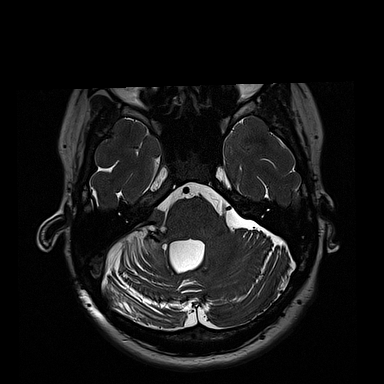
Routine clinical MRI of the inner ear region (axial, 3 T), woman; right side of the patient on the left.
High-resolution T2-weighted (SPACE), slice 39 of 60 (counted upward, 0.5 mm apart).
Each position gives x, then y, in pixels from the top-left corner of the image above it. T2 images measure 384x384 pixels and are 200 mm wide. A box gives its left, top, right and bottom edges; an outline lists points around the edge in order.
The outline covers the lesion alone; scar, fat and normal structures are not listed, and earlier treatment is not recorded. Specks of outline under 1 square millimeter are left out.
There is a right-sided vestibular schwannoma (acoustic neuroma), outline [154, 210], [150, 216], [149, 222], [150, 222], [150, 224], [158, 227], [163, 223], [163, 221], [165, 219], [165, 212], [161, 211], [161, 210]. It measures 9.9 x 8.4 mm on this slice (longest diameter and the width at right angles to it). It is darker than the cerebrospinal fluid.
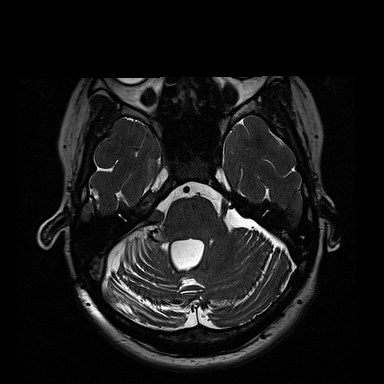
Slice 41 of 60, 1 mm higher.
Tumor: outline [163, 212], [161, 212], [160, 210], [155, 209], [152, 212], [152, 214], [150, 214], [149, 218], [146, 221], [144, 221], [144, 224], [159, 225], [159, 223], [161, 223], [164, 219]. It measures 12 x 8.1 mm on this slice (longest diameter and the width at right angles to it).
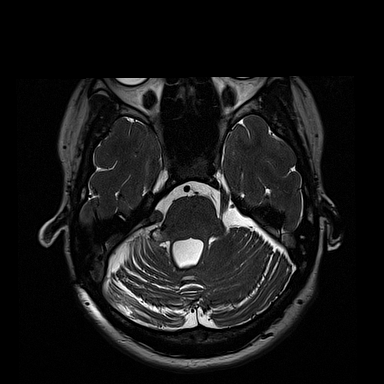
Slice 43 of 60, 1 mm higher.
Tumor: outline [163, 213], [161, 211], [156, 211], [155, 210], [149, 216], [149, 218], [142, 221], [142, 224], [144, 224], [145, 226], [151, 226], [151, 225], [154, 225], [158, 222], [161, 222], [163, 219]. It measures 12 x 6.9 mm on this slice (longest diameter and the width at right angles to it).
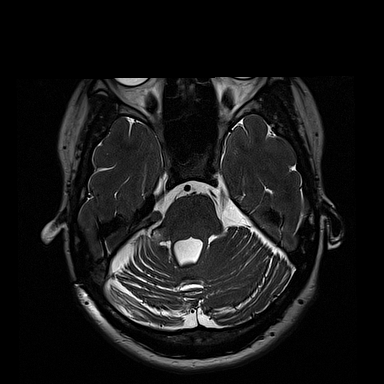
Slice 45 of 60, 1 mm higher.
Tumor: outline [160, 212], [152, 212], [152, 216], [150, 218], [147, 218], [147, 220], [144, 221], [143, 226], [146, 228], [149, 228], [154, 223], [156, 223], [156, 221], [160, 221], [162, 218]. It measures 12 x 6.1 mm on this slice (longest diameter and the width at right angles to it).
These levels pass through the upper part of the tumor, which is 20 mm tall in all.